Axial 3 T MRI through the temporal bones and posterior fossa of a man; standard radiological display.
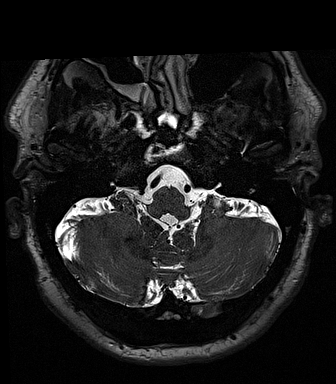
Slice 13 of 60, heavily T2-weighted (0.5 mm spacing, numbered from below).
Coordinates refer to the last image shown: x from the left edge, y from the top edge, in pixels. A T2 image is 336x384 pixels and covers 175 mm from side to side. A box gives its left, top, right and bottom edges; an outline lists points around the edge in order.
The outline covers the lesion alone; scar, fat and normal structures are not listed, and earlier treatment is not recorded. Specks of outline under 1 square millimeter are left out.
On the patient's left side there is a vestibular schwannoma: box left=214, top=198, right=224, bottom=208. On this slice it is 5.7 mm along its longest axis and 5.7 mm across. This is the lowest slice with a tumor outline.
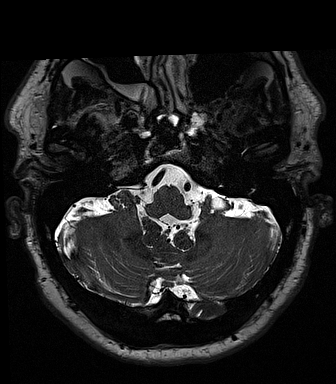
Slice 15 of 60.
The tumor on this image: box left=209, top=197, right=230, bottom=210. On this slice it is 11 mm along its longest axis and 7.3 mm across.
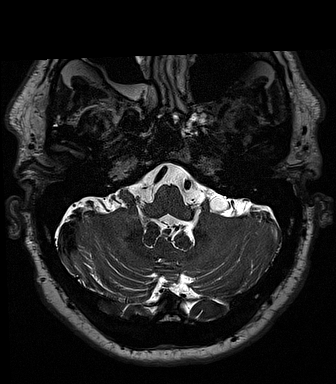
Slice 17 of 60.
The tumor on this image: box left=204, top=189, right=230, bottom=212. On this slice it is 16 mm along its longest axis and 10 mm across.
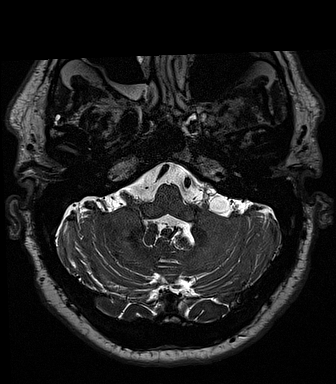
Slice 19 of 60.
The tumor on this image: box left=203, top=182, right=230, bottom=214. On this slice it is 19 mm along its longest axis and 11 mm across.
These levels pass through the lower part of a left vestibular schwannoma that spans 20 mm from bottom to top.